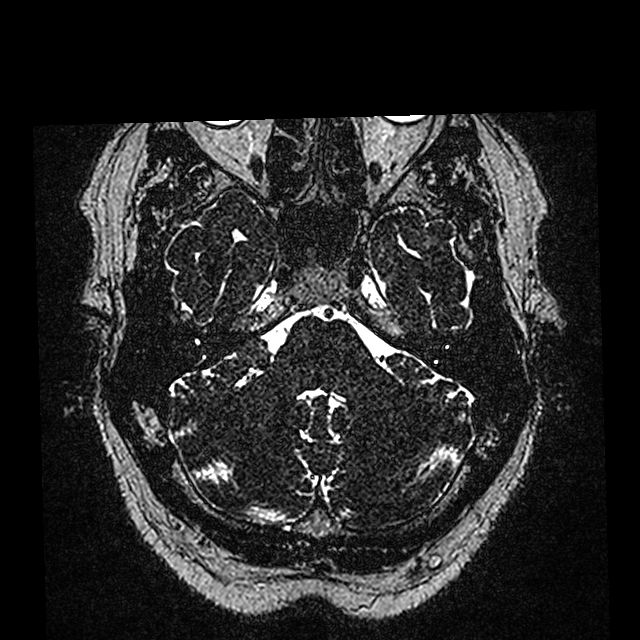
Routine clinical MRI of the inner ear region (axial, 1.5 T), male patient; right side of the patient on the left. The plane is angled, so extents across slices are measured along the stack.
High-resolution T2-weighted (SPACE), slice 41 of 72 (counted upward, 0.6 mm apart).
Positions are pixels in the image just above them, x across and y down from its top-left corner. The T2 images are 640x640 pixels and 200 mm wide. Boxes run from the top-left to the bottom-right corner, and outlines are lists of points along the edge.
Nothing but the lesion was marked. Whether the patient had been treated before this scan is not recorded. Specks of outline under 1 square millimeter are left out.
Right vestibular schwannoma: outline [236,352], [236,361], [240,364], [248,366], [250,369], [269,370], [271,366], [269,343], [267,343], [264,339], [257,339], [249,345], [245,346], [243,349]. It measures 12 x 10 mm on this slice (longest diameter and the width at right angles to it). Its signal is lower than that of CSF on this sequence.
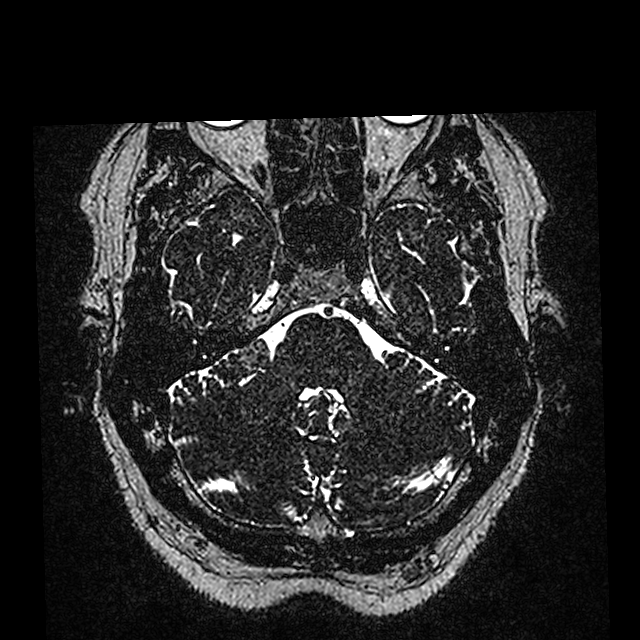
Slice 43 of 72.
The tumor on this image: outline [241,349], [240,364], [243,370], [249,370], [249,369], [270,370], [269,349], [265,341], [255,341], [253,344], [244,346], [243,349]. It measures 11 x 11 mm on this slice (longest diameter and the width at right angles to it).
These levels pass through the middle part of a right vestibular schwannoma that spans 9.6 mm from bottom to top.